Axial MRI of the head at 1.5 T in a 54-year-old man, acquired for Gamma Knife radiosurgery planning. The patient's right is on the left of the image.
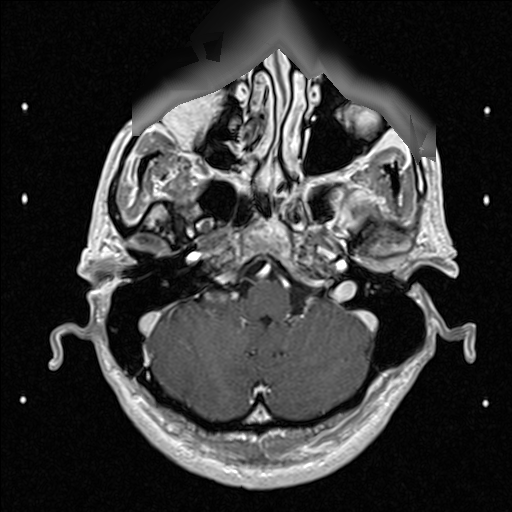
Slice 41 of 120, contrast-enhanced T1-weighted 3D gradient-echo (1.5 mm spacing, numbered from below).
Findings:
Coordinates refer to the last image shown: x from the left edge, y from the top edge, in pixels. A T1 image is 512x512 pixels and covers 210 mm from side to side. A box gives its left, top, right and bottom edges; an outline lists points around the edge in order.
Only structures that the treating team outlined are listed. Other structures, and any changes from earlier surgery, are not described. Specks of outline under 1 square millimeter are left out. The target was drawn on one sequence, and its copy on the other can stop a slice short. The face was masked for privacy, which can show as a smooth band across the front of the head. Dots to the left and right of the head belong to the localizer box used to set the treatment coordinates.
Right acoustic neuroma (vestibular schwannoma): box {"left": 210, "top": 293, "right": 219, "bottom": 302}. Longest in-plane diameter 3.8 mm, perpendicular width 3.7 mm. The tumor's outline begins on this slice and continues upward.
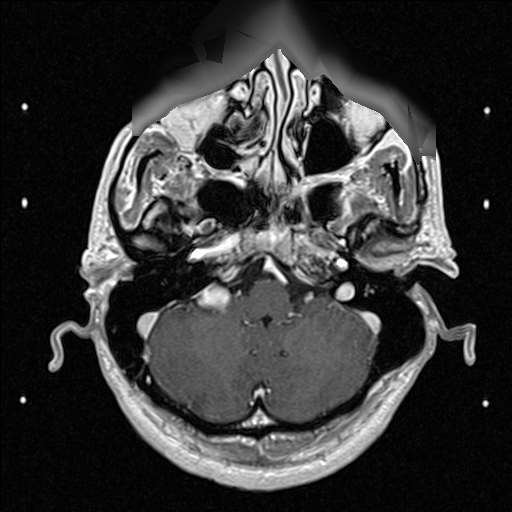
Contrast-enhanced T1-weighted 3D gradient-echo, one slice higher (42/120).
Tumor: box {"left": 198, "top": 288, "right": 230, "bottom": 307}. Longest in-plane diameter 14 mm, perpendicular width 8.1 mm. It enhances strongly and fairly evenly.
Summary:
These levels pass through the lower part of a right acoustic neuroma (vestibular schwannoma) that spans 20 mm from bottom to top.